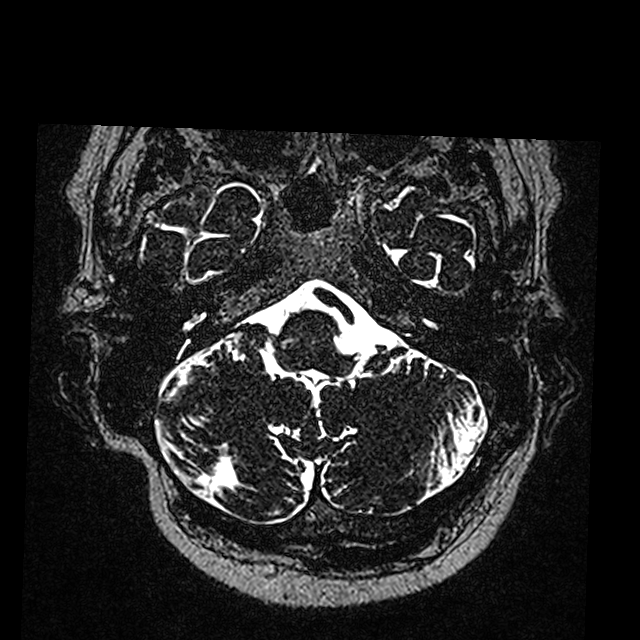
Axial 1.5 T MRI through the temporal bones and posterior fossa of a male patient; standard radiological display.
T2-weighted 3D SPACE image, slice 27/72 from the bottom; slice spacing 0.6 mm.
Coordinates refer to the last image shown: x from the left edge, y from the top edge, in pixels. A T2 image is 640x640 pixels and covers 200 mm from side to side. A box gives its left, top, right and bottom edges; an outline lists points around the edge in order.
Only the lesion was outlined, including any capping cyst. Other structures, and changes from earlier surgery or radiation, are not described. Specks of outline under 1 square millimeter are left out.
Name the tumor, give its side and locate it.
Vestibular schwannoma on the right, outline [238,328], [238,330], [244,335], [244,343], [254,342], [256,346], [264,347], [264,343], [269,337], [266,328], [262,324], [251,324], [251,325], [243,324]. On this slice it is 10 mm along its longest axis and 7.2 mm across. Its signal is lower than that of CSF on this sequence.
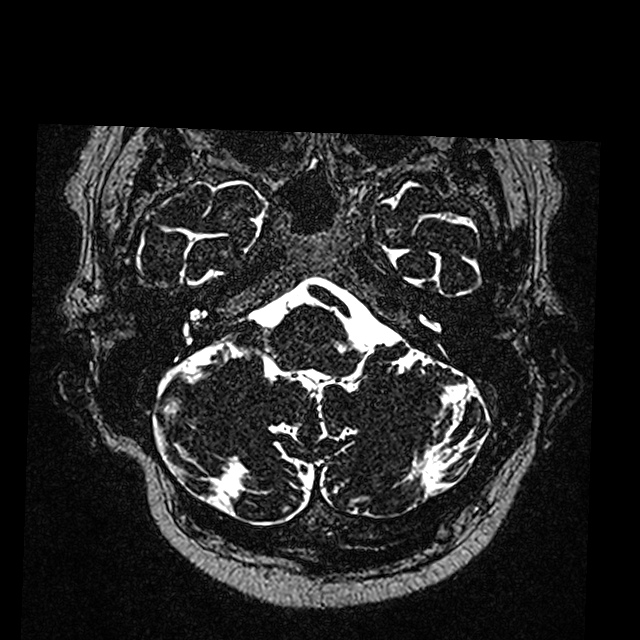
1.2 mm higher: slice 29/72.
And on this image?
The tumor on this image: outline [262,337], [262,331], [259,327], [259,324], [253,320], [240,321], [238,323], [226,323], [223,325], [219,325], [214,330], [214,334], [219,335], [222,338], [235,335], [237,337], [235,345], [240,348], [250,348], [259,346]. On this slice it is 15 mm along its longest axis and 9.2 mm across.
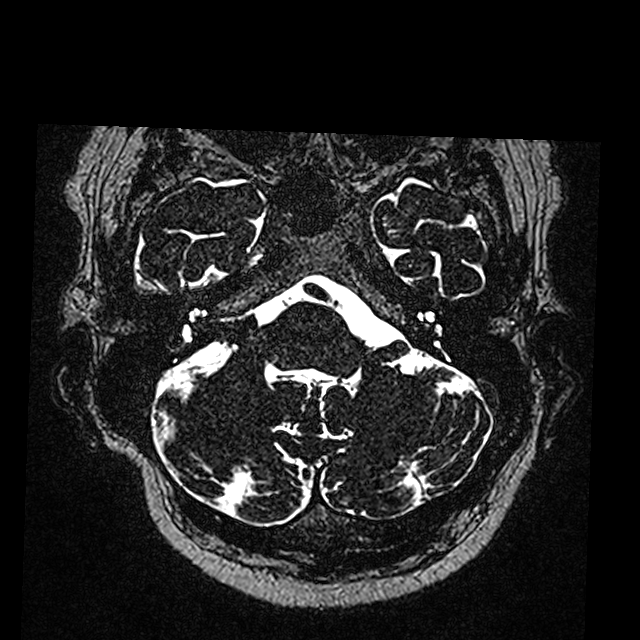
1.2 mm higher: slice 31/72.
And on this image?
The tumor on this image: outline [259,328], [255,314], [250,314], [249,317], [243,320], [229,322], [218,322], [197,318], [198,326], [206,330], [215,340], [224,344], [245,344]. On this slice it is 20 mm along its longest axis and 11 mm across. Compared with the bright fluid it appears gray.
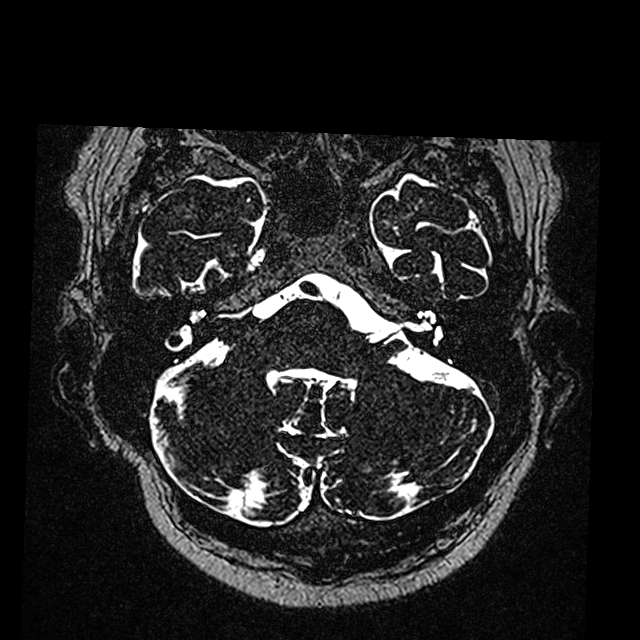
1.2 mm higher: slice 33/72.
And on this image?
The tumor on this image: outline [258,317], [252,313], [249,313], [241,319], [221,318], [211,320], [206,317], [197,323], [197,331], [212,334], [216,339], [223,341], [226,345], [233,346], [244,342], [248,338], [252,329], [257,327]. On this slice it is 20 mm along its longest axis and 11 mm across. Its signal is lower than that of CSF on this sequence.
These levels pass through the middle part of a right vestibular schwannoma that spans 16 mm from bottom to top.